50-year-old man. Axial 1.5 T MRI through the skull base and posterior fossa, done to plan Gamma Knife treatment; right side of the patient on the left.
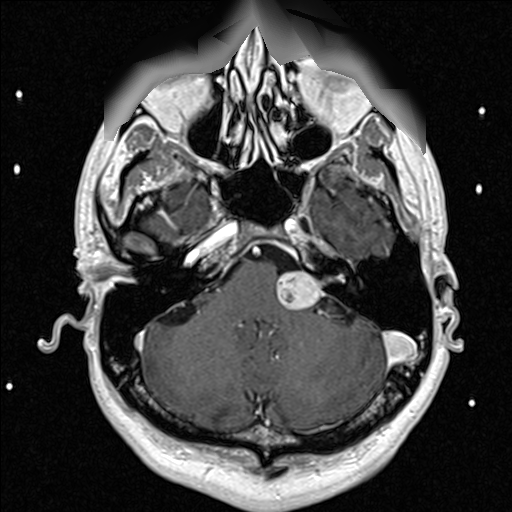
T1-weighted with contrast, slice 37 of 120 (counted upward, 1.5 mm apart).
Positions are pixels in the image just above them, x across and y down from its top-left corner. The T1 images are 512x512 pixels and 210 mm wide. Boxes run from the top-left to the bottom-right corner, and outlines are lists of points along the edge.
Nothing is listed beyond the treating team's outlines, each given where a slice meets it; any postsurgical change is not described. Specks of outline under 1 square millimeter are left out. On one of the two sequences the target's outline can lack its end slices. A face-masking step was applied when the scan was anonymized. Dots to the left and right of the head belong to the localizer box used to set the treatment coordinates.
Left vestibular schwannoma: outline (x=323, y=282), (x=319, y=298), (x=314, y=305), (x=309, y=307), (x=297, y=310), (x=288, y=309), (x=282, y=304), (x=278, y=298), (x=277, y=282), (x=286, y=273), (x=304, y=272), (x=314, y=279). On this slice it is 20 mm along its longest axis and 16 mm across. It enhances and is brighter than brain.
Cochlea on the left, box x1=337, y1=267, x2=350, y2=277.
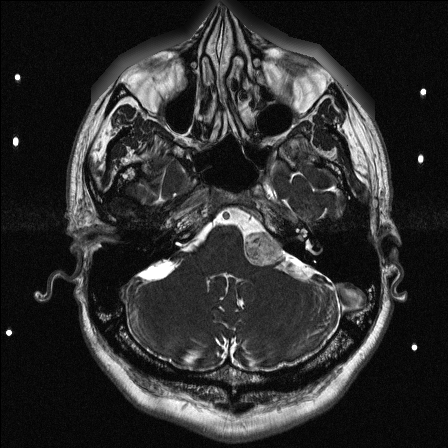
Nearly the same level, CISS, slice 33/80.
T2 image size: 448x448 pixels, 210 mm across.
Tumor: outline (x=282, y=246), (x=280, y=255), (x=276, y=261), (x=265, y=265), (x=251, y=263), (x=247, y=260), (x=244, y=253), (x=244, y=241), (x=248, y=236), (x=252, y=234), (x=266, y=233), (x=281, y=242). On this slice it is 18 mm along its longest axis and 16 mm across. Compared with the bright fluid it appears gray.
Cochlea on the left, box x1=296, y1=228, x2=308, y2=238.
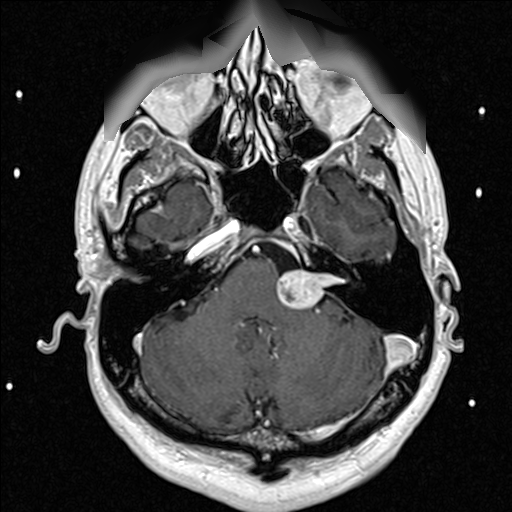
Next slice up, T1-weighted with contrast (38 of 120).
Tumor: outline (x=346, y=281), (x=344, y=283), (x=322, y=288), (x=322, y=297), (x=309, y=308), (x=291, y=308), (x=282, y=303), (x=277, y=294), (x=277, y=282), (x=280, y=278), (x=286, y=273), (x=296, y=270), (x=330, y=274). On this slice it is 28 mm along its longest axis and 16 mm across. The lesion enhances.
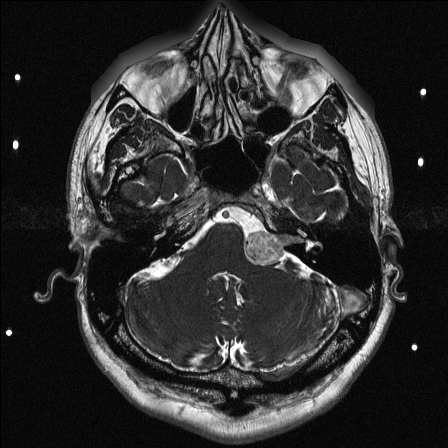
Nearly the same level, CISS, slice 34/80.
Tumor: outline (x=296, y=241), (x=283, y=247), (x=281, y=256), (x=271, y=264), (x=255, y=264), (x=247, y=260), (x=244, y=253), (x=245, y=239), (x=250, y=234), (x=256, y=232), (x=267, y=232). On this slice it is 25 mm along its longest axis and 16 mm across. Compared with the bright fluid it appears gray.
Cochlea on the left, box x1=298, y1=229, x2=307, y2=238.
Largest axial size 28 x 16 mm, craniocaudal extent 22 mm, volume 3.2 cm³ (from the T1 outlines on all slices).
The shortest distance from the tumor to the cochlea, over all slices, is 2.1 mm.